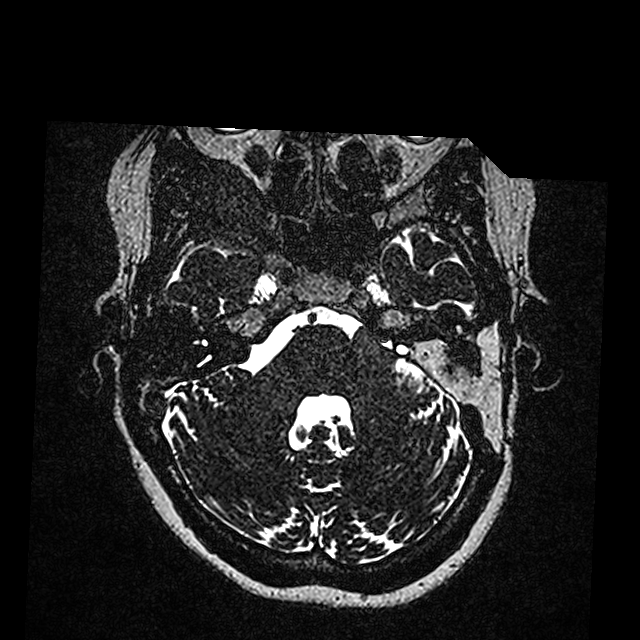
Routine MRI of the internal auditory meatuses and cerebellopontine angles, axial plane, 1.5 T, woman. The patient's left is on the viewer's right.
T2-weighted 3D SPACE, slice 40 of 72 (counted upward, 0.6 mm apart).
Findings:
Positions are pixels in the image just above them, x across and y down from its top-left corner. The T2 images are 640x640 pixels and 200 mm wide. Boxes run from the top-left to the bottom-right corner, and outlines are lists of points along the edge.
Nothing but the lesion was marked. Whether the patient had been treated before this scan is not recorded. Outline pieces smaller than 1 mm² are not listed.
Vestibular schwannoma (acoustic neuroma) on the left, outline (359 327), (358 331), (355 333), (351 341), (353 349), (358 351), (359 356), (361 356), (368 362), (382 365), (392 365), (394 360), (394 354), (385 350), (377 341), (377 339), (371 333), (367 332), (364 327). It measures 16 x 8.6 mm on this slice (longest diameter and the width at right angles to it). Compared with the bright fluid it appears gray.
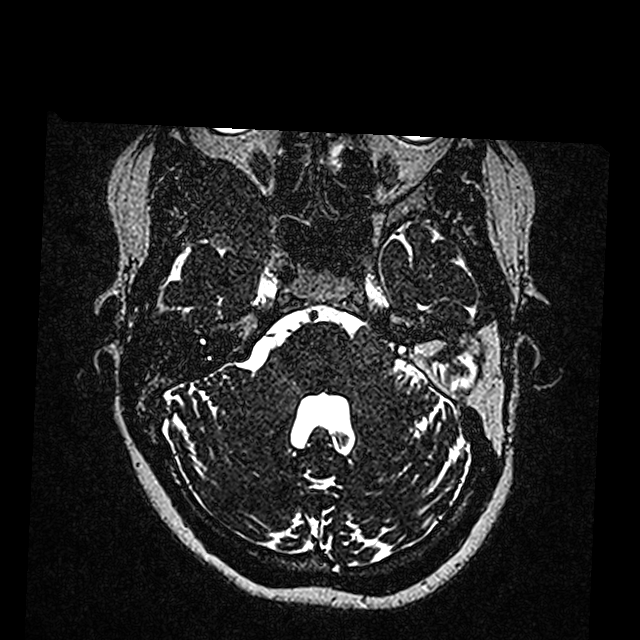
Slice 42 of 72.
Schwannoma, outline (360 328), (354 335), (352 341), (354 355), (356 358), (364 361), (369 368), (392 364), (394 361), (394 353), (387 340), (378 337), (377 334), (370 332), (367 328). It measures 15 x 11 mm on this slice (longest diameter and the width at right angles to it).
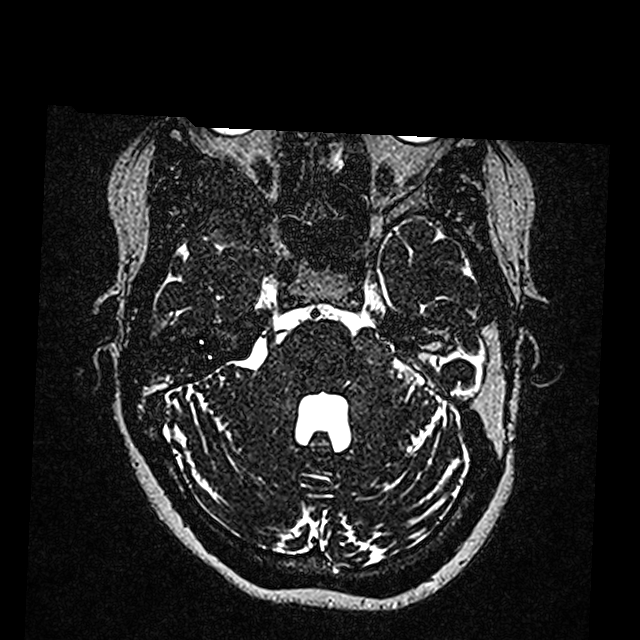
Slice 44 of 72.
Schwannoma, outline (361 328), (359 334), (356 337), (356 348), (361 358), (367 363), (376 366), (385 366), (392 362), (394 356), (390 351), (390 346), (383 340), (383 338), (379 336), (377 331), (370 327). It measures 14 x 9.3 mm on this slice (longest diameter and the width at right angles to it).
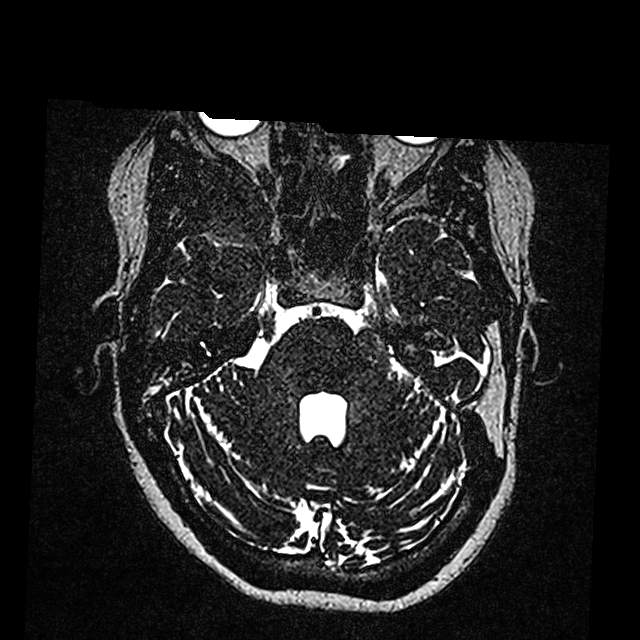
Slice 46 of 72.
Schwannoma, outline (360 331), (356 338), (358 350), (372 364), (380 368), (386 368), (388 365), (387 346), (382 341), (381 337), (379 337), (375 332), (370 329). It measures 14 x 8.2 mm on this slice (longest diameter and the width at right angles to it). It is darker than the cerebrospinal fluid.
Impression:
These levels pass through the upper part of the tumor, which is 19 mm tall in all.